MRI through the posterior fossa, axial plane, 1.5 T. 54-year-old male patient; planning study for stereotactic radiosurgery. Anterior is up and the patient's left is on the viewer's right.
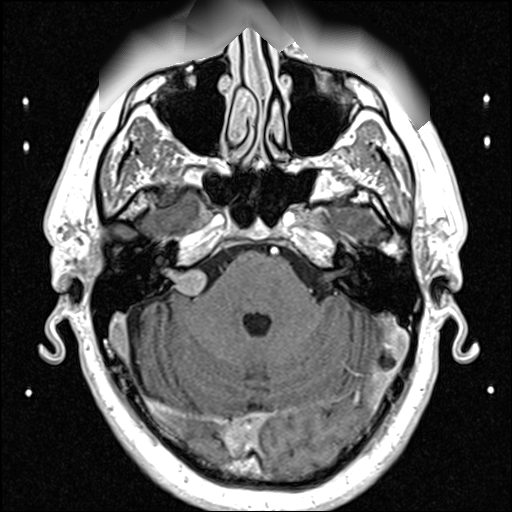
Slice 36 of 120, T1-weighted with contrast (1.5 mm spacing, numbered from below).
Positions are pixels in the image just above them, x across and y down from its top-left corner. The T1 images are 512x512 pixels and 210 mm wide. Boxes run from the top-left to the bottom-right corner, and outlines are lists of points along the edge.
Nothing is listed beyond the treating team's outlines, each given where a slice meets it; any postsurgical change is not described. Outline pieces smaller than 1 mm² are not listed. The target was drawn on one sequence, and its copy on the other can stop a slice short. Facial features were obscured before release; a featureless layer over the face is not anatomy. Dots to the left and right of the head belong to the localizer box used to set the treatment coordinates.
On the patient's right side there is a vestibular schwannoma (acoustic neuroma): outline (163 273), (165 270), (175 271), (183 274), (192 270), (199 271), (204 273), (206 277), (206 284), (199 293), (194 295), (186 294), (177 289), (176 283). It measures 18 x 11 mm on this slice (longest diameter and the width at right angles to it). Enhancement is strong and mostly uniform.
Cochlea on the right, 2 parts, box {"x1": 156, "y1": 257, "x2": 164, "y2": 266}; box {"x1": 165, "y1": 259, "x2": 169, "y2": 265}.
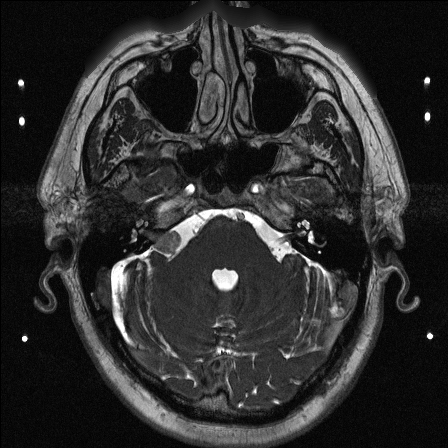
Thin-slice T2-weighted CISS image at about the same level (slice 17 of 80).
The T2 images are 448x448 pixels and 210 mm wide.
Schwannoma, outline (180 243), (175 250), (171 252), (165 252), (156 248), (155 243), (146 234), (148 232), (158 234), (169 232), (175 232), (180 237). It measures 16 x 10 mm on this slice (longest diameter and the width at right angles to it). Compared with the bright fluid it appears gray.
Cochlea on the right, 2 parts, box {"x1": 136, "y1": 219, "x2": 144, "y2": 227}; box {"x1": 145, "y1": 221, "x2": 148, "y2": 227}.
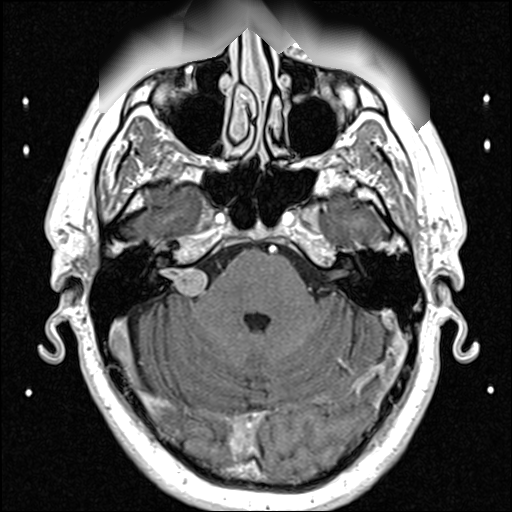
Slice 37 of 120, T1-weighted with contrast.
Schwannoma, outline (160 270), (172 268), (199 271), (206 274), (207 277), (206 284), (199 294), (192 296), (185 295), (178 290), (174 285), (174 280), (161 273). It measures 20 x 11 mm on this slice (longest diameter and the width at right angles to it). The lesion enhances.
Cochlea on the right, box {"x1": 155, "y1": 258, "x2": 169, "y2": 267}.
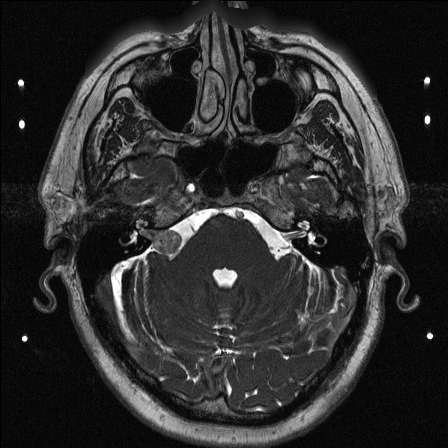
Thin-slice T2-weighted CISS image at about the same level (slice 18 of 80).
Schwannoma, outline (181 242), (174 252), (166 253), (157 249), (151 239), (141 233), (142 231), (168 230), (175 232), (180 236). It measures 19 x 11 mm on this slice (longest diameter and the width at right angles to it).
Cochlea on the right, box {"x1": 136, "y1": 219, "x2": 148, "y2": 229}.
These levels pass through the middle part of the tumor, which is 10 mm tall in all.
Over all slices, the tumor's outline comes within 1 mm of the cochlea's.